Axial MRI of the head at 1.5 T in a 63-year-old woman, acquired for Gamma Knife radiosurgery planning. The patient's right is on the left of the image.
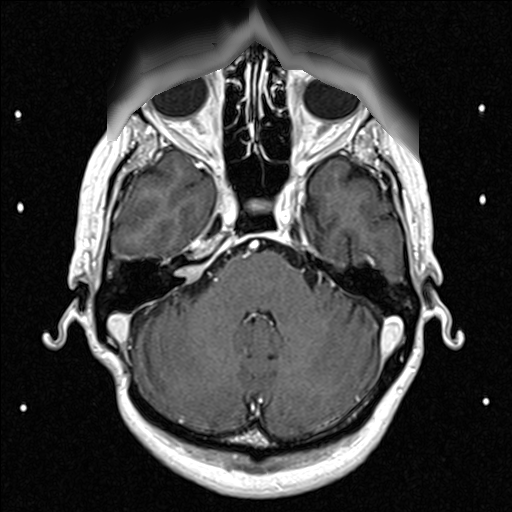
Post-gadolinium T1-weighted image, slice 39/120 from the bottom; slice spacing 1.5 mm.
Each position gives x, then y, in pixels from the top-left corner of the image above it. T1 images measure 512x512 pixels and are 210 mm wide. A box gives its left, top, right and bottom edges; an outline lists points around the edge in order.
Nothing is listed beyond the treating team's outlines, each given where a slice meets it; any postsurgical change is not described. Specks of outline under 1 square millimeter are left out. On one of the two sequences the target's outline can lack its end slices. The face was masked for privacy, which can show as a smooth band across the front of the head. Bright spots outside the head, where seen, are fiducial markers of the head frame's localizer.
Vestibular schwannoma on the right, box {"x1": 173, "y1": 263, "x2": 208, "y2": 285}. It measures 15 x 7.7 mm on this slice (longest diameter and the width at right angles to it). The lesion enhances fairly homogeneously.
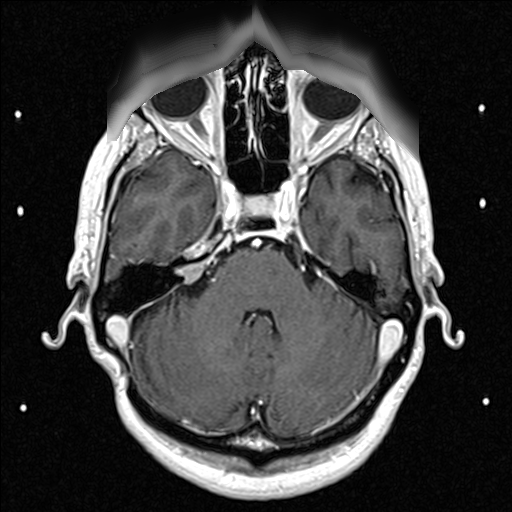
Slice 40 of 120, post-gadolinium T1-weighted.
Schwannoma, box {"x1": 174, "y1": 260, "x2": 208, "y2": 285}. It measures 14 x 8.5 mm on this slice (longest diameter and the width at right angles to it).
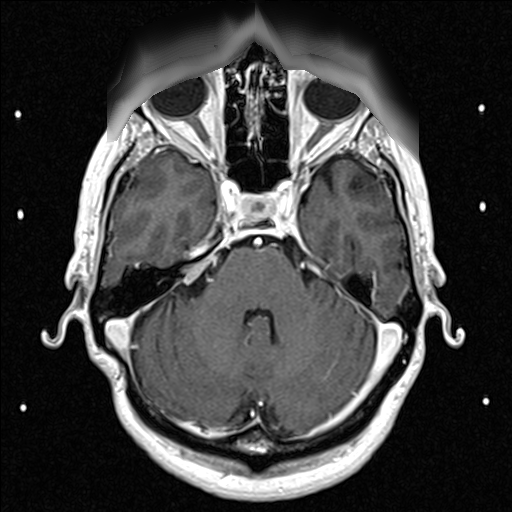
Slice 41 of 120, post-gadolinium T1-weighted.
Schwannoma, box {"x1": 182, "y1": 259, "x2": 210, "y2": 285}. It measures 14 x 7.6 mm on this slice (longest diameter and the width at right angles to it). It is bright after contrast.
The tumor is at its widest on T1 slice 39: 15 x 7.7 mm. Over all slices it is 10 mm tall, with a volume of 0.49 cm³.